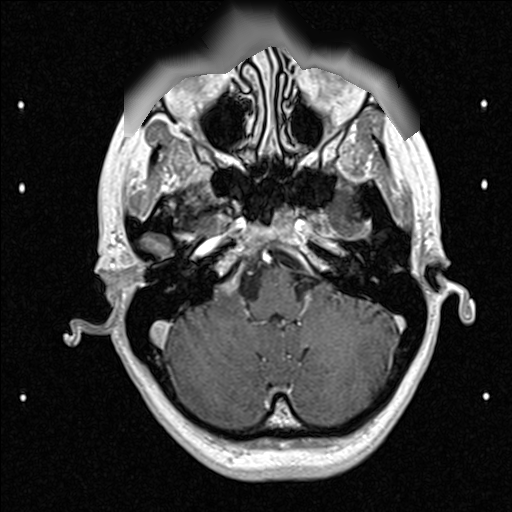
50-year-old female patient. Axial 1.5 T MRI through the skull base and posterior fossa, done to plan Gamma Knife treatment; right side of the patient on the left.
Slice 34 of 120, contrast-enhanced T1-weighted 3D gradient-echo (1.5 mm spacing, numbered from below).
FINDINGS:
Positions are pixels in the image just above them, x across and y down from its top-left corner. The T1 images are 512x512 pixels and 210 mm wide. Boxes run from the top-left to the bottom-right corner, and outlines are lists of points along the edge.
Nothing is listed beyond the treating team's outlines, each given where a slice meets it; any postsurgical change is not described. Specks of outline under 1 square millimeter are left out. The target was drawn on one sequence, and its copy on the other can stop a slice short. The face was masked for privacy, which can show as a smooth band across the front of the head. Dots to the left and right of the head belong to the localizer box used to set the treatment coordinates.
Vestibular schwannoma on the right, box (x1=220 y1=281 x2=238 y2=294). It measures 7.6 x 5.4 mm on this slice (longest diameter and the width at right angles to it). It is bright after contrast. The tumor's outline begins on this slice and continues upward.
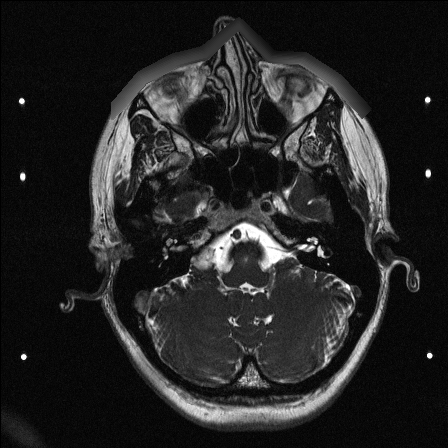
Slice 31 of 80, thin-slice T2-weighted CISS (1.5 mm spacing, numbered from below).
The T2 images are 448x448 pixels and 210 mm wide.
The tumor on this image: box (x1=191 y1=248 x2=216 y2=270). It measures 12 x 9.6 mm on this slice (longest diameter and the width at right angles to it).
Right cochlea: box (x1=166 y1=238 x2=178 y2=246).
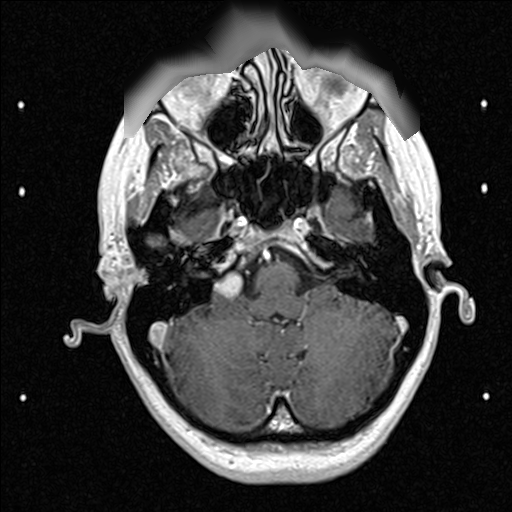
Contrast-enhanced T1-weighted 3D gradient-echo image at about the same level (slice 35 of 120).
The tumor on this image: box (x1=214 y1=272 x2=243 y2=299). It measures 13 x 10 mm on this slice (longest diameter and the width at right angles to it). It enhances strongly and fairly evenly.
Right cochlea: box (x1=185 y1=262 x2=199 y2=271).
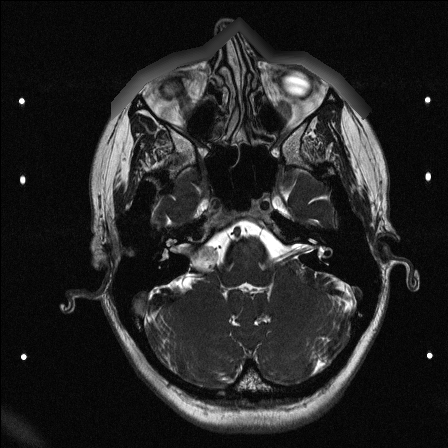
Next slice up, thin-slice T2-weighted CISS (32 of 80).
The tumor on this image: box (x1=181 y1=245 x2=218 y2=272). It measures 18 x 13 mm on this slice (longest diameter and the width at right angles to it).
Right cochlea: box (x1=166 y1=238 x2=177 y2=247).
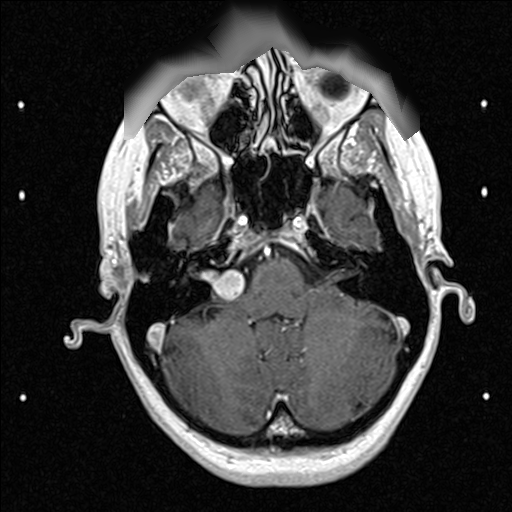
Contrast-enhanced T1-weighted 3D gradient-echo image at about the same level (slice 36 of 120).
The tumor on this image: box (x1=200 y1=270 x2=245 y2=301). It measures 19 x 13 mm on this slice (longest diameter and the width at right angles to it).
Right cochlea: box (x1=185 y1=262 x2=198 y2=272).
Summary:
Largest axial size 19 x 13 mm, craniocaudal extent 12 mm, volume 1.2 cm³ (from the T1 outlines on all slices).
The shortest distance from the tumor to the cochlea, over all slices, is 3.8 mm.